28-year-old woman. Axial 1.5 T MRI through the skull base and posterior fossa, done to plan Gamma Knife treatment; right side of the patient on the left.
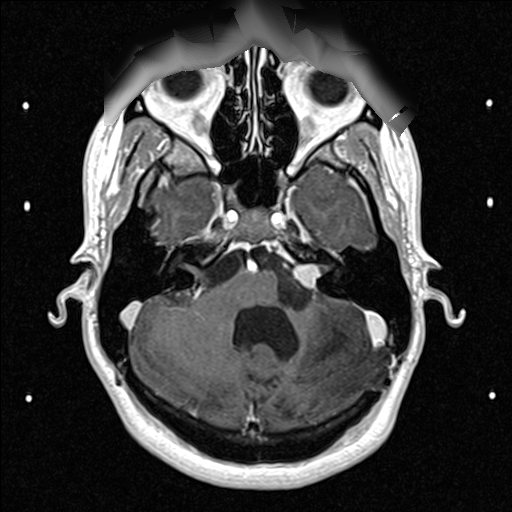
T1-weighted with contrast, slice 35 of 120 (counted upward, 1.5 mm apart).
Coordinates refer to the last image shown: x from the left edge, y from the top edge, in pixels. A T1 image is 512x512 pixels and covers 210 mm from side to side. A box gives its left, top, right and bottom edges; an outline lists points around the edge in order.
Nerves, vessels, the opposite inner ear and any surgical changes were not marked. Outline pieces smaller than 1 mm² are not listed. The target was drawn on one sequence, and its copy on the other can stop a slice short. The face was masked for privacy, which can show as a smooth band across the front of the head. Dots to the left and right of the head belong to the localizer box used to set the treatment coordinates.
There is a left-sided vestibular schwannoma (acoustic neuroma), outline (321,274), (316,281), (315,287), (314,288), (304,286), (295,278), (293,272), (297,265), (314,265), (318,266). Longest in-plane diameter 12 mm, perpendicular width 10 mm. Enhancement is strong and mostly uniform.
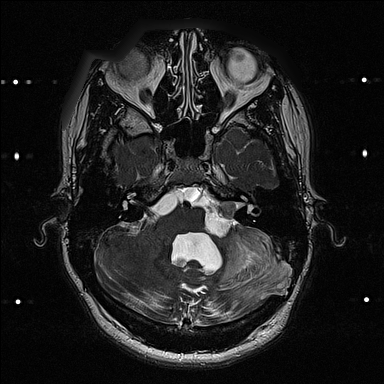
Nearly the same level, high-resolution T2-weighted, slice 18/40.
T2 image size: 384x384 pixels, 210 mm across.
Tumor: outline (237,208), (234,214), (232,219), (228,219), (224,217), (218,211), (217,207), (219,203), (232,202), (235,203). Longest in-plane diameter 11 mm, perpendicular width 9.6 mm. Its signal is lower than that of CSF on this sequence.
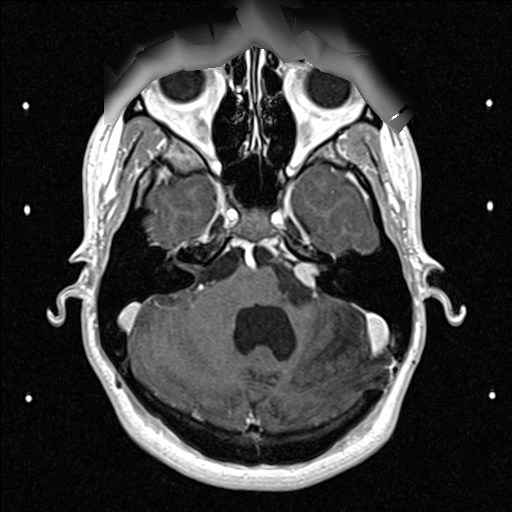
Next slice up, T1-weighted with contrast (36 of 120).
Tumor: outline (314,288), (306,285), (296,276), (294,270), (294,268), (297,264), (302,262), (312,264), (316,268), (318,271), (318,274), (315,276). Longest in-plane diameter 12 mm, perpendicular width 8.6 mm.
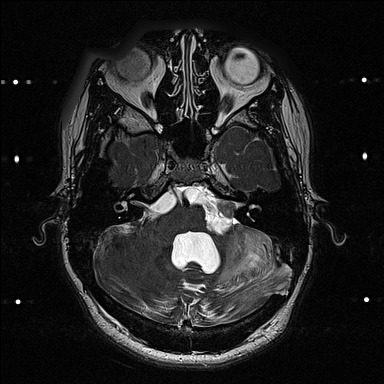
Nearly the same level, high-resolution T2-weighted, slice 19/40.
Tumor: outline (233,218), (232,219), (226,217), (218,210), (217,206), (219,202), (224,200), (231,201), (234,203), (236,207), (234,210). Longest in-plane diameter 12 mm, perpendicular width 9.1 mm. It is darker than the cerebrospinal fluid.
Largest axial size 12 x 8.6 mm, craniocaudal extent 10 mm, volume 0.48 cm³ (from the T1 outlines on all slices).